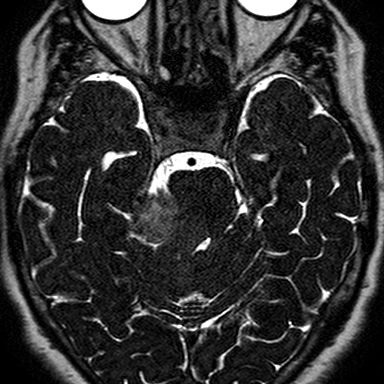
Routine clinical MRI of the inner ear region (axial, 1.5 T), woman; right side of the patient on the left.
High-resolution T2-weighted (DRIVE) image, slice 66/90 from the bottom; slice spacing 0.6 mm.
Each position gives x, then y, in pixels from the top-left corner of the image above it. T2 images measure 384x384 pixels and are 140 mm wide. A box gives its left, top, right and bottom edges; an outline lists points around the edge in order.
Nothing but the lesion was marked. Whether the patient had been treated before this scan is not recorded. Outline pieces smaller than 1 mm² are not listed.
Right vestibular schwannoma: outline (172 194), (151 195), (148 199), (139 202), (135 208), (132 230), (149 242), (164 240), (170 236), (179 221), (179 207). On this slice it is 20 mm along its longest axis and 17 mm across. Its signal is lower than that of CSF on this sequence.
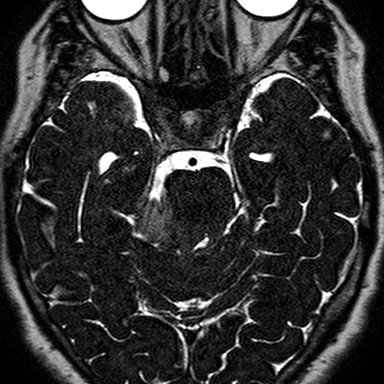
1.2 mm higher: slice 68/90.
The tumor on this image: outline (167 197), (164 198), (162 204), (159 204), (156 201), (152 201), (145 210), (140 224), (141 234), (149 241), (157 241), (163 237), (163 232), (166 230), (170 222), (172 210), (170 207), (170 200). On this slice it is 17 mm along its longest axis and 10 mm across.
These levels pass through the upper part of the tumor, which is 32 mm tall in all.